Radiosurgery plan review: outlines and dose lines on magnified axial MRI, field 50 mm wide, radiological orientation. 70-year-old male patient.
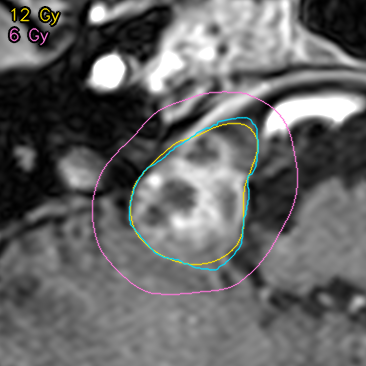
Lower level, post-gadolinium T1-weighted.
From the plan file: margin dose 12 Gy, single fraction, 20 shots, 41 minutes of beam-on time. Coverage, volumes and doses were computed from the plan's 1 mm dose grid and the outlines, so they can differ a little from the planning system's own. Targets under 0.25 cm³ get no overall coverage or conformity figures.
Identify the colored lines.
A right vestibular schwannoma is outlined in cyan. The prescription dose of 12 Gy is drawn in yellow and the 6 Gy isodose in pink. On this slice about 94% of the target is inside the prescription isodose.
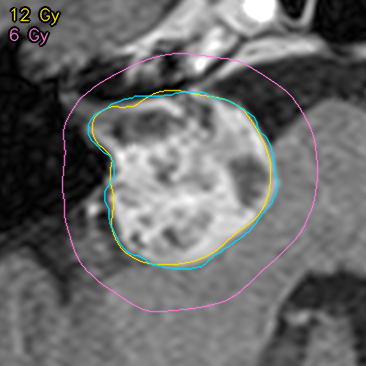
Level of the largest cross-section, post-gadolinium T1-weighted.
On this slice about 94% of the target is inside the prescription isodose.
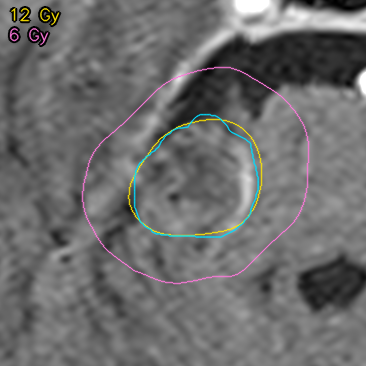
Upper level, post-gadolinium T1-weighted.
On this slice about 98% of the target is inside the prescription isodose.
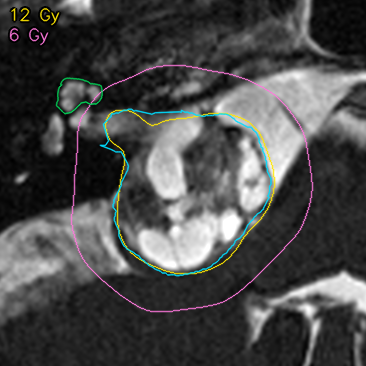
Heavily T2-weighted 3D CISS, level of the cochlea.
Green: the right cochlea. On this slice about 96% of the target is inside the prescription isodose. Part of the cochlea is inside the 6 Gy line here.
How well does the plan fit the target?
Target 7.7 cm³; prescription isodose volume 7.7 cm³; coverage ~95%; selectivity ~0.95; Paddick conformity index ~0.90; gradient index ~2.6; maximum dose ~23 Gy (prescription at the 51% isodose).
Whole-cochlea dose: mean ~4.7 Gy, maximum ~7.6 Gy.